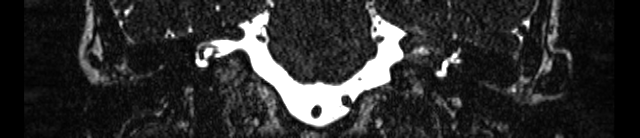
Routine clinical MRI of the inner ear region (coronal, 1.5 T), woman; right side of the patient on the left. The slices were reformatted from a 3D acquisition.
Slice 37 of 69, thin-slice T2-weighted (0.4 mm spacing, numbered from anterior to posterior).
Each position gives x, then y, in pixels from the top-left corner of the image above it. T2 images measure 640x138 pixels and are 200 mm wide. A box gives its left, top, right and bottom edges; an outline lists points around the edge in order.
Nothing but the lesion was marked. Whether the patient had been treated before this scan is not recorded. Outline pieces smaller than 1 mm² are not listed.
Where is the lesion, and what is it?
Left vestibular schwannoma (acoustic neuroma): box {"left": 404, "top": 38, "right": 444, "bottom": 66}. It measures 13 x 10 mm on this slice (longest diameter and the width at right angles to it). Compared with the bright fluid it appears gray.
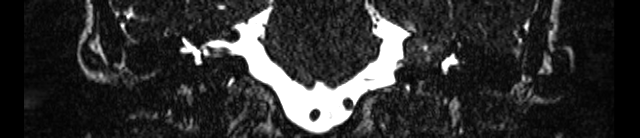
1.2 mm further back: slice 40/69.
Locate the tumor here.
The tumor on this image: box {"left": 403, "top": 38, "right": 445, "bottom": 66}. It measures 14 x 11 mm on this slice (longest diameter and the width at right angles to it).
These levels pass through the middle part of a left vestibular schwannoma (acoustic neuroma) that spans 9.8 mm from front to back.